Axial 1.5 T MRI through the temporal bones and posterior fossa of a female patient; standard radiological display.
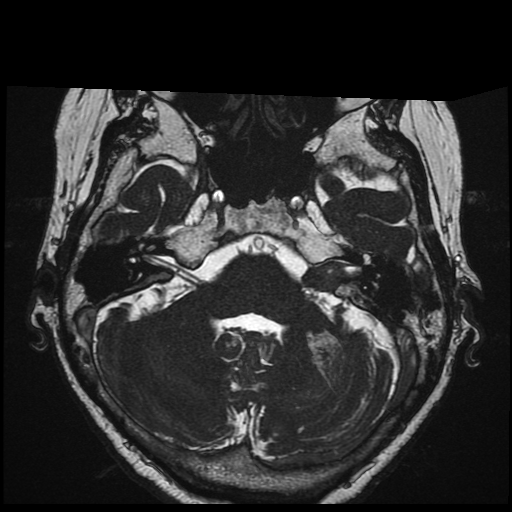
Slice 26 of 64, high-resolution T2-weighted (FIESTA) (0.5 mm spacing, numbered from below).
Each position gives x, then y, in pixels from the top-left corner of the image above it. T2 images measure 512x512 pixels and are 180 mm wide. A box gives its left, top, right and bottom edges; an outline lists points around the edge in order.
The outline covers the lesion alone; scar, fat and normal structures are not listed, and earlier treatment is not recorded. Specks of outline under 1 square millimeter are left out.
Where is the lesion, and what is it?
Left vestibular schwannoma: box (x1=301 y1=261 x2=349 y2=291). Longest in-plane diameter 17 mm, perpendicular width 11 mm. Its signal is lower than that of CSF on this sequence.
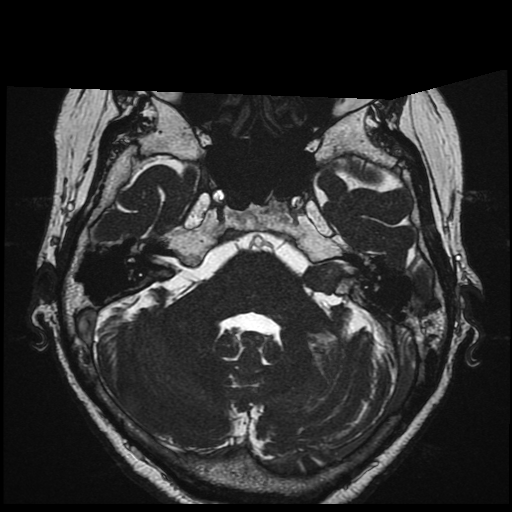
Slice 28 of 64, 1 mm higher.
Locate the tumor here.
Tumor: box (x1=302 y1=263 x2=350 y2=294). Longest in-plane diameter 17 mm, perpendicular width 11 mm.
These levels pass through the middle part of the tumor, which is 11 mm tall in all.